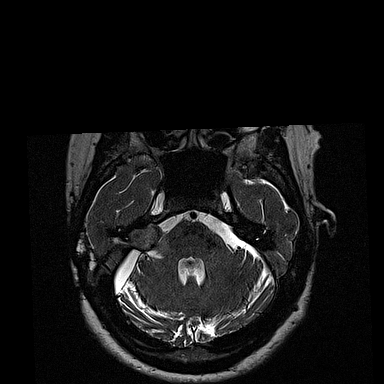
Axial MRI of the internal auditory canals at 3 T in a woman, from routine clinical care. The patient's right is on the left of the image.
T2-weighted 3D SPACE image, slice 35/56 from the bottom; slice spacing 0.5 mm.
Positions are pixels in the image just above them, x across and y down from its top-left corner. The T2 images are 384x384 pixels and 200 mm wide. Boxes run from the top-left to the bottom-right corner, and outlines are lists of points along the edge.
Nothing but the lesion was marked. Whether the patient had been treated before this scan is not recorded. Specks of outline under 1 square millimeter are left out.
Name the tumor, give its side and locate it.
There is a right-sided vestibular schwannoma, box (x1=131 y1=224 x2=162 y2=251). Longest in-plane diameter 18 mm, perpendicular width 14 mm. Its signal is lower than that of CSF on this sequence.
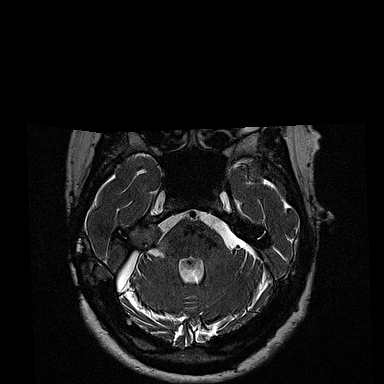
1 mm higher: slice 37/56.
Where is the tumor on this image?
Tumor: box (x1=130 y1=225 x2=163 y2=249). Longest in-plane diameter 18 mm, perpendicular width 12 mm.
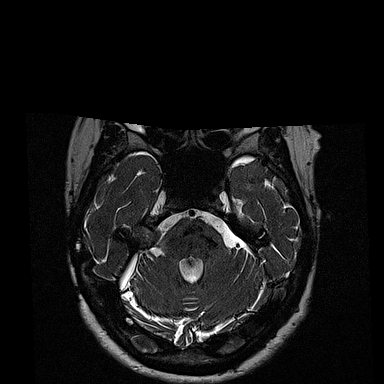
1 mm higher: slice 39/56.
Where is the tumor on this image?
Tumor: box (x1=133 y1=226 x2=161 y2=248). Longest in-plane diameter 15 mm, perpendicular width 13 mm. Its signal is lower than that of CSF on this sequence.
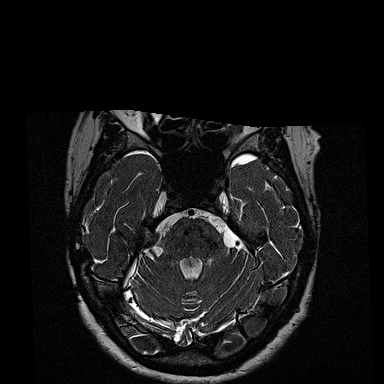
1 mm higher: slice 41/56.
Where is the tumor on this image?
Tumor: box (x1=143 y1=228 x2=159 y2=246). Longest in-plane diameter 10 mm, perpendicular width 10 mm.
These levels pass through the upper part of the tumor, which is 12 mm tall in all.